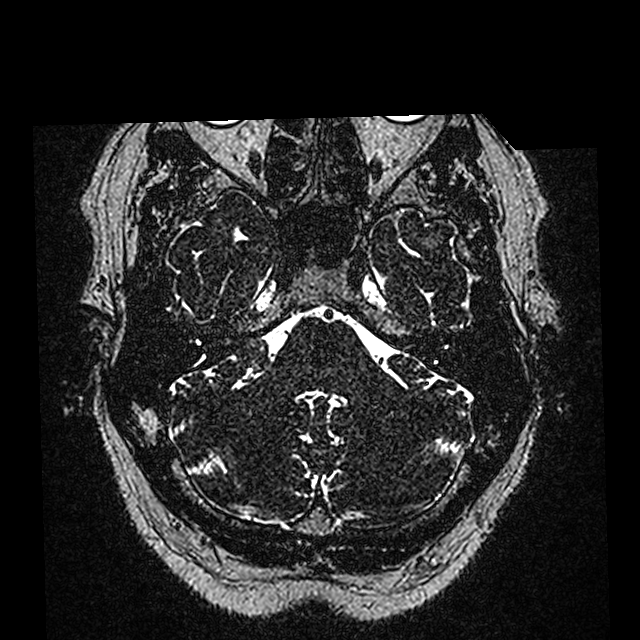
Routine MRI of the internal auditory meatuses and cerebellopontine angles, axial plane, 1.5 T, male patient. The patient's left is on the viewer's right. The plane is angled, so extents across slices are measured along the stack.
Heavily T2-weighted, slice 40 of 72 (counted upward, 0.6 mm apart).
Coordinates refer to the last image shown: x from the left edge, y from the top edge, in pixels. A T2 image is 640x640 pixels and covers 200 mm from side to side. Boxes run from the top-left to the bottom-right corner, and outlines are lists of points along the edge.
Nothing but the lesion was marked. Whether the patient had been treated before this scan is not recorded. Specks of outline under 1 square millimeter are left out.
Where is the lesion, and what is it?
Right vestibular schwannoma: box x1=229, y1=339, x2=270, y2=370. On this slice it is 14 mm along its longest axis and 10 mm across. Compared with the bright fluid it appears gray.
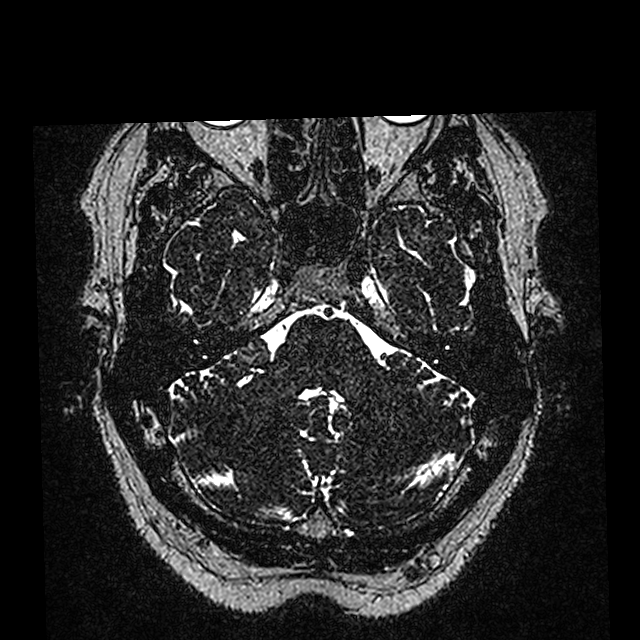
Slice 42 of 72.
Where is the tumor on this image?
Tumor: box x1=238, y1=339, x2=269, y2=371. On this slice it is 12 mm along its longest axis and 11 mm across.
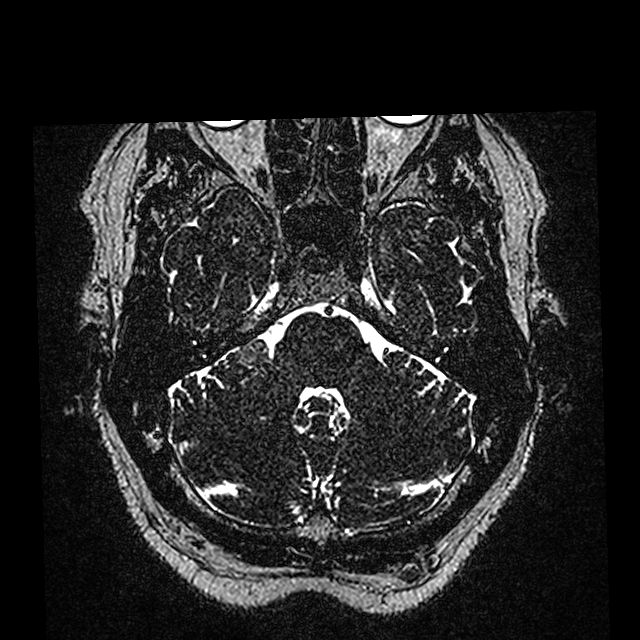
Slice 44 of 72.
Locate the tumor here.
Tumor: box x1=244, y1=341, x2=269, y2=365. On this slice it is 8.8 mm along its longest axis and 8.3 mm across. It is darker than the cerebrospinal fluid.
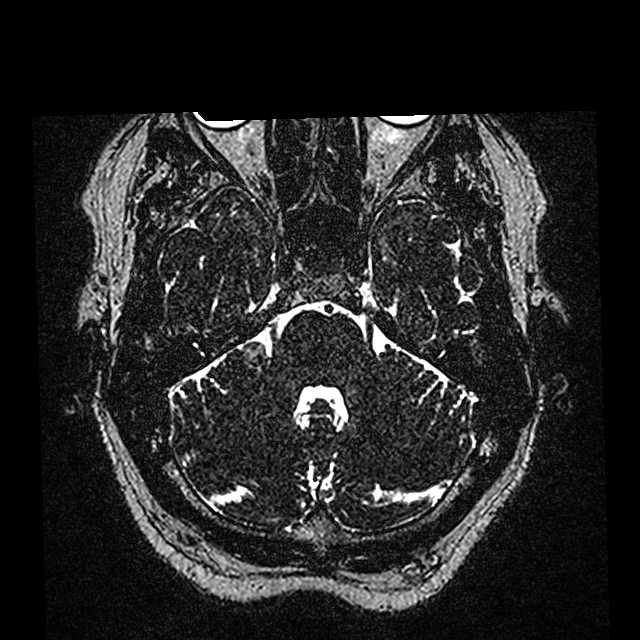
Slice 46 of 72.
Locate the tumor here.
Tumor: box x1=244, y1=341, x2=266, y2=365. On this slice it is 8.6 mm along its longest axis and 8.1 mm across. It is darker than the cerebrospinal fluid.
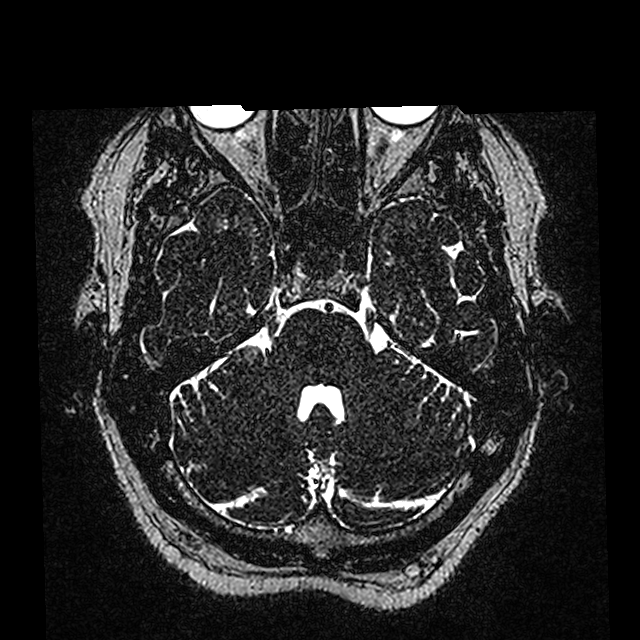
Slice 48 of 72.
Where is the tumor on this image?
Tumor: box x1=241, y1=346, x2=264, y2=365. On this slice it is 8.5 mm along its longest axis and 5.7 mm across. It is darker than the cerebrospinal fluid.
These levels pass through the upper part of a right vestibular schwannoma that spans 9.6 mm from bottom to top.